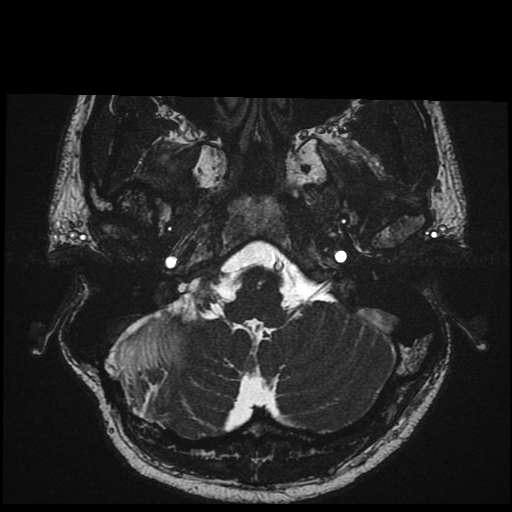
Axial 1.5 T MRI through the temporal bones and posterior fossa of a man; standard radiological display. The plane is angled, so extents across slices are measured along the stack.
Heavily T2-weighted 3D FIESTA, slice 22 of 76 (counted upward, 0.5 mm apart).
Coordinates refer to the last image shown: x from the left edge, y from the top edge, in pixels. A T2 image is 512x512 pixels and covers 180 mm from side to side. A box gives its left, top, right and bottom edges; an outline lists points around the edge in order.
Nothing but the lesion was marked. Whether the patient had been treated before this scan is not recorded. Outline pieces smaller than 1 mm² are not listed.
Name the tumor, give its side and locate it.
There is a right-sided vestibular schwannoma (acoustic neuroma), 2 parts, box x1=205, y1=268, x2=220, y2=285; box x1=189, y1=278, x2=201, y2=292.
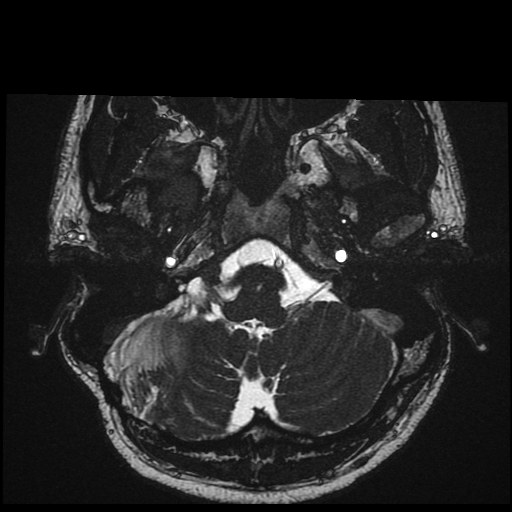
Slice 24 of 76, 1 mm higher.
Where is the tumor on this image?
Tumor: outline (x=221, y=265), (x=206, y=271), (x=202, y=278), (x=191, y=280), (x=187, y=291), (x=190, y=294), (x=192, y=304), (x=190, y=309), (x=177, y=319), (x=177, y=322), (x=187, y=323), (x=194, y=320), (x=197, y=316), (x=198, y=307), (x=207, y=308), (x=206, y=285), (x=218, y=286), (x=220, y=284). Longest in-plane diameter 25 mm, perpendicular width 10 mm.
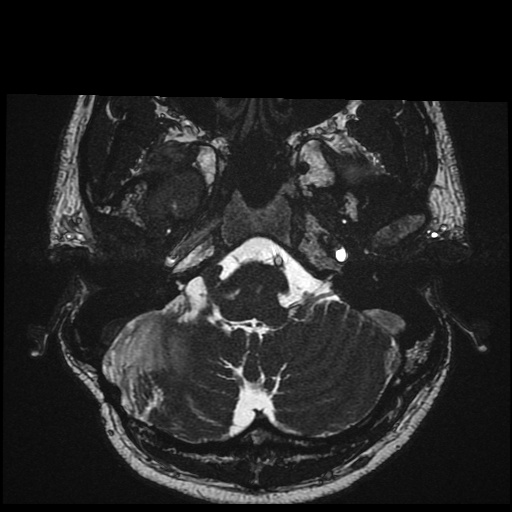
Slice 26 of 76, 1 mm higher.
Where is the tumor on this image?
Tumor: outline (x=222, y=265), (x=212, y=265), (x=206, y=270), (x=204, y=276), (x=194, y=277), (x=188, y=281), (x=185, y=287), (x=185, y=295), (x=191, y=300), (x=191, y=308), (x=179, y=317), (x=178, y=323), (x=192, y=321), (x=202, y=309), (x=206, y=309), (x=206, y=288), (x=208, y=286), (x=214, y=286), (x=219, y=281). Longest in-plane diameter 26 mm, perpendicular width 11 mm.
These levels pass through the lower part of the tumor, which is 14 mm tall in all.